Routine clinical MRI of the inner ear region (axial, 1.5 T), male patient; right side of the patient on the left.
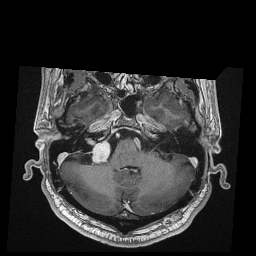
Contrast-enhanced T1-weighted image, slice 37/116 from the bottom; slice spacing 1.5 mm.
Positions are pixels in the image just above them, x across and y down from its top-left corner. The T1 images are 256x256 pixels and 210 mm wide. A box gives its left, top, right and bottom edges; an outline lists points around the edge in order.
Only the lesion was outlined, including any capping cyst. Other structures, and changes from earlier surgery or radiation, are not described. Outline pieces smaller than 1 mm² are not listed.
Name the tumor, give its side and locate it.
On the patient's right side there is a vestibular schwannoma (acoustic neuroma): outline [85,138], [86,143], [89,144], [90,146], [92,146], [92,161], [94,163], [102,164], [110,158], [110,156], [111,156], [111,145], [108,141], [97,142], [92,138]. It measures 26 x 21 mm on this slice (longest diameter and the width at right angles to it). It enhances and is brighter than brain.
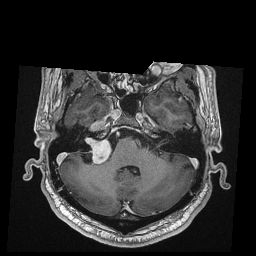
1.5 mm higher: slice 38/116.
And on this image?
Schwannoma, outline [86,137], [85,142], [90,146], [92,151], [92,162], [97,165], [102,165], [105,162], [107,162], [110,159], [112,153], [112,147], [109,140], [107,139], [96,140], [91,137]. It measures 27 x 22 mm on this slice (longest diameter and the width at right angles to it). It is bright after contrast.
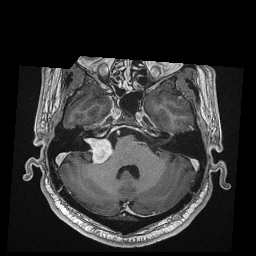
1.5 mm higher: slice 39/116.
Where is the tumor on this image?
Schwannoma, outline [83,139], [90,146], [91,158], [92,158], [92,162], [94,164], [96,164], [96,165], [103,164], [103,163], [107,162], [113,156], [113,146], [108,139], [96,139], [96,138]. It measures 28 x 23 mm on this slice (longest diameter and the width at right angles to it).
These levels pass through the middle part of the tumor, which is 21 mm tall in all.